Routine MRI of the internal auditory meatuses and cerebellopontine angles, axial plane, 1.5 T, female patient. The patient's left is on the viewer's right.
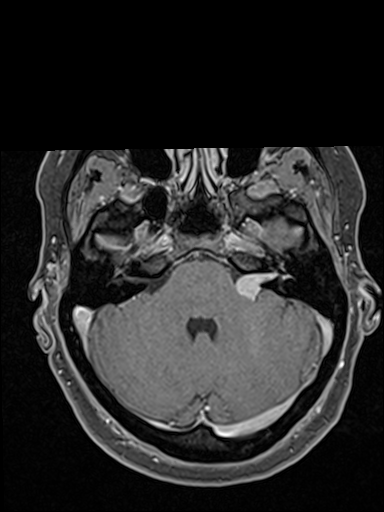
Post-gadolinium T1-weighted image, slice 19/36 from the bottom; slice spacing 0.9 mm.
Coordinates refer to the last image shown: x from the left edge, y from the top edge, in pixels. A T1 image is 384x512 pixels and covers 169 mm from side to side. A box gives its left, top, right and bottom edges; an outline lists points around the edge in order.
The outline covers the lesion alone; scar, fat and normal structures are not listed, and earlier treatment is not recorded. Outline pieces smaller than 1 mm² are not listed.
There is a left-sided acoustic neuroma (vestibular schwannoma), outline (278,273), (244,275), (238,278), (237,281), (235,282), (235,286), (234,286), (235,292), (239,296), (246,297), (250,301), (254,301), (258,293), (261,291), (261,283), (275,280), (276,278), (278,278). On this slice it is 21 mm along its longest axis and 12 mm across. The lesion enhances fairly homogeneously.
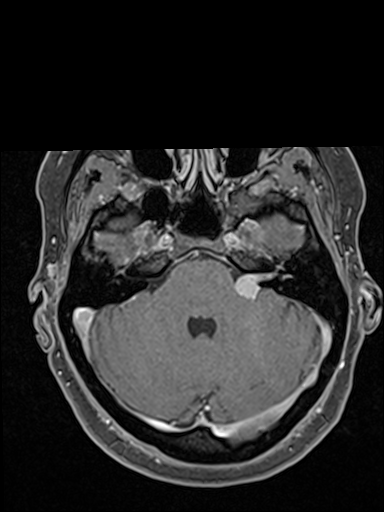
Slice 20 of 36.
Schwannoma, outline (234,290), (238,295), (245,297), (246,299), (254,300), (261,290), (258,283), (260,281), (270,280), (277,276), (277,274), (249,274), (240,276), (234,284). On this slice it is 20 mm along its longest axis and 12 mm across.
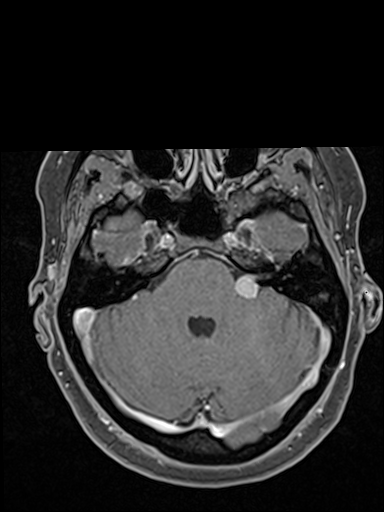
Slice 21 of 36.
Schwannoma, outline (240,277), (239,280), (237,280), (237,282), (235,283), (234,290), (236,294), (242,296), (244,299), (249,300), (257,297), (259,295), (260,288), (257,285), (256,280), (263,279), (263,276), (244,275), (243,277). On this slice it is 14 mm along its longest axis and 11 mm across.
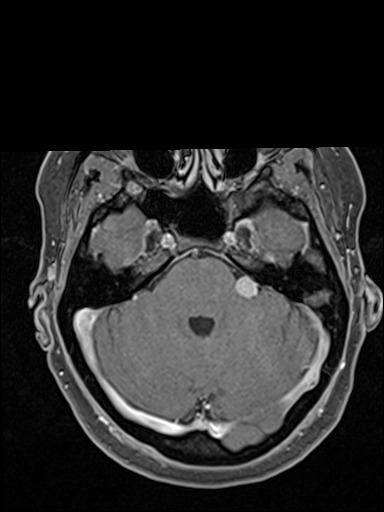
Slice 22 of 36.
Schwannoma, outline (234,283), (234,290), (236,292), (238,292), (238,294), (241,294), (245,298), (255,297), (258,293), (257,283), (256,283), (256,281), (253,281), (250,276), (243,276), (240,279), (238,279), (236,281), (236,283). On this slice it is 11 mm along its longest axis and 9.7 mm across.
Largest axial size 21 x 12 mm, craniocaudal extent 14 mm, volume 0.82 cm³ (from the T1 outlines on all slices).